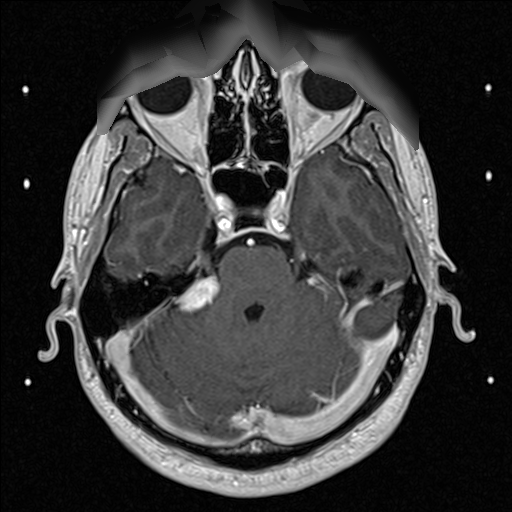
32-year-old man. Axial 1.5 T MRI through the skull base and posterior fossa, done to plan Gamma Knife treatment; right side of the patient on the left.
Post-gadolinium T1-weighted image, slice 41/120 from the bottom; slice spacing 1.5 mm.
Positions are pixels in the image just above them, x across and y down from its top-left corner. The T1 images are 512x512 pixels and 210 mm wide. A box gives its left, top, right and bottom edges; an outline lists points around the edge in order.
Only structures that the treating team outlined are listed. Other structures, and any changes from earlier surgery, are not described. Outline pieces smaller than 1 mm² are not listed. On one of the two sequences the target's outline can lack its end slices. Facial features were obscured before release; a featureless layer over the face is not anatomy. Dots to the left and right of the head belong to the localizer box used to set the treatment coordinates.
There is a right-sided acoustic neuroma (vestibular schwannoma), outline [181, 309], [181, 297], [197, 280], [209, 277], [216, 278], [220, 286], [219, 290], [210, 301], [202, 308], [191, 312]. It measures 19 x 10 mm on this slice (longest diameter and the width at right angles to it). Enhancement is strong and mostly uniform.
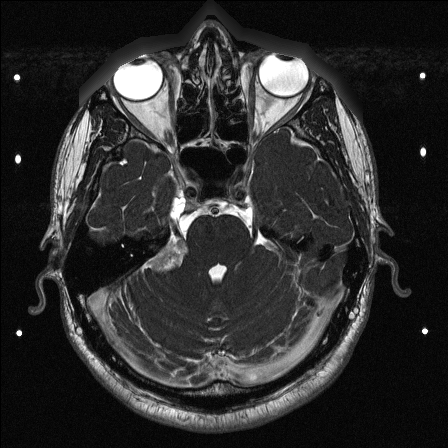
The matching high-resolution T2-weighted (CISS) slice (40 of 80).
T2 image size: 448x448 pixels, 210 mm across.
Schwannoma, outline [184, 242], [188, 249], [187, 253], [179, 263], [171, 269], [162, 272], [153, 269], [153, 259], [167, 244], [178, 241]. It measures 19 x 10 mm on this slice (longest diameter and the width at right angles to it).
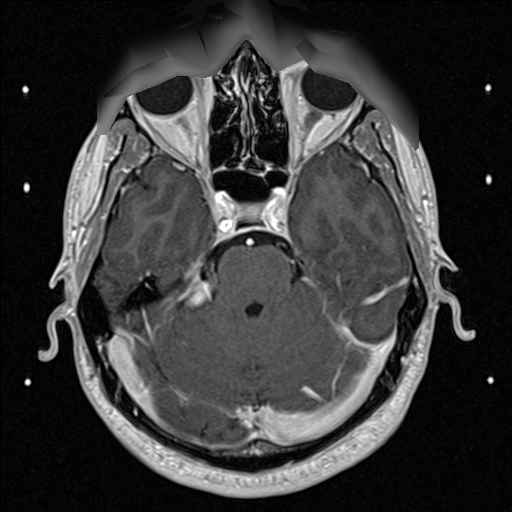
Post-gadolinium T1-weighted, one slice higher (42/120).
Schwannoma, outline [192, 304], [189, 298], [190, 291], [196, 284], [200, 284], [204, 290], [208, 298], [205, 301], [199, 305]. It measures 8.9 x 8.1 mm on this slice (longest diameter and the width at right angles to it). The lesion enhances. This is the highest slice with a tumor outline.
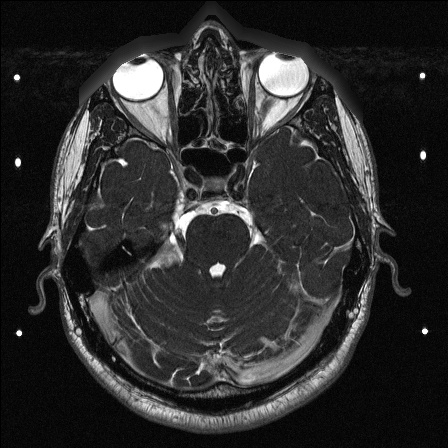
The matching high-resolution T2-weighted (CISS) slice (41 of 80).
Schwannoma, outline [178, 258], [177, 261], [169, 266], [162, 266], [159, 260], [161, 254], [166, 247], [171, 247], [176, 252]. It measures 9.8 x 8.4 mm on this slice (longest diameter and the width at right angles to it). Compared with the bright fluid it appears gray.
These levels pass through the upper part of the tumor, which is 16 mm tall in all.